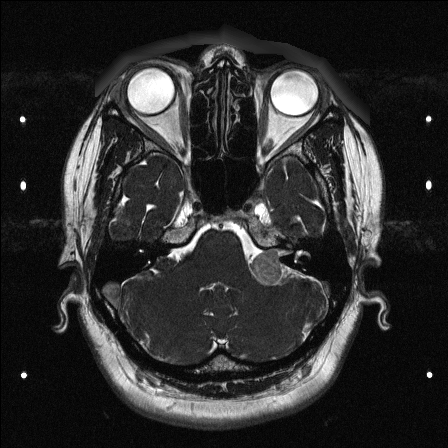
Stereotactic planning MRI (1.5 T), axial, 52-year-old female patient. Standard radiological display.
Slice 30 of 80, CISS (1.5 mm spacing, numbered from below).
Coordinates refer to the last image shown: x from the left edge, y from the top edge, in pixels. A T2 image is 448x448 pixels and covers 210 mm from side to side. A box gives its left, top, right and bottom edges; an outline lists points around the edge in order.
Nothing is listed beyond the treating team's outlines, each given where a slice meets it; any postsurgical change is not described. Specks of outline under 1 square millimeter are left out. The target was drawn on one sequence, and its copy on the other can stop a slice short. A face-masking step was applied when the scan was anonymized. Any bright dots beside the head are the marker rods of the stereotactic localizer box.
There is a left-sided vestibular schwannoma, box [251, 249, 281, 286]. Longest in-plane diameter 18 mm, perpendicular width 15 mm. It is darker than the cerebrospinal fluid.
Left cochlea: box [287, 244, 290, 248].
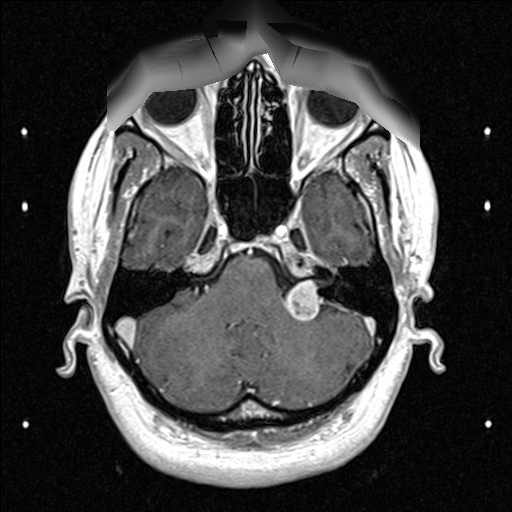
The matching T1-weighted with contrast slice (37 of 120).
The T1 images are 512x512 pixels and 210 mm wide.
The tumor on this image: box [286, 280, 319, 322]. Longest in-plane diameter 18 mm, perpendicular width 15 mm. It enhances and is brighter than brain.
Left cochlea: box [326, 274, 331, 279].
This level passes through the lower part of a left vestibular schwannoma that spans 20 mm from bottom to top.
At their closest over all slices, the outlines of the tumor and the cochlea are 4.5 mm apart.